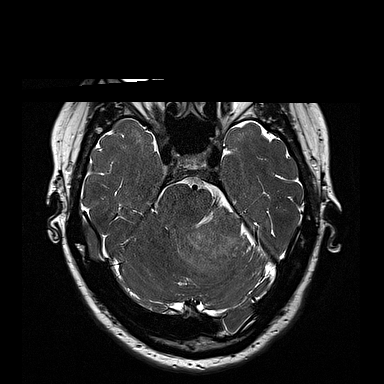
Routine MRI of the internal auditory meatuses and cerebellopontine angles, axial plane, 3 T, woman. The patient's left is on the viewer's right.
Slice 56 of 80, T2-weighted 3D SPACE (0.5 mm spacing, numbered from below).
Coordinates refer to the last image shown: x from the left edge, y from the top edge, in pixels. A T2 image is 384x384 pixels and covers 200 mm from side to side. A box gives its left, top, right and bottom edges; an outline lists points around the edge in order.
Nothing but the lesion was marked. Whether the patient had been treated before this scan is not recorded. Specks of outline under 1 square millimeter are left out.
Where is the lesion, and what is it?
Left vestibular schwannoma: box [185, 208, 242, 257]. Longest in-plane diameter 33 mm, perpendicular width 24 mm. Its signal is lower than that of CSF on this sequence.
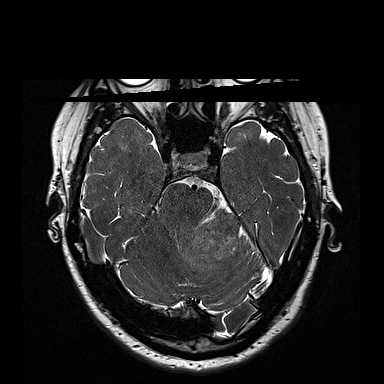
Slice 58 of 80.
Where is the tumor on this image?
Schwannoma, box [190, 209, 240, 258]. Longest in-plane diameter 29 mm, perpendicular width 24 mm. Compared with the bright fluid it appears gray.
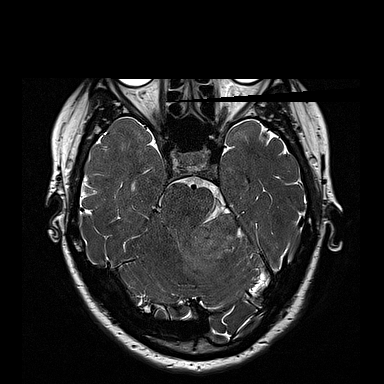
Slice 60 of 80.
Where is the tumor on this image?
Schwannoma, box [194, 215, 237, 256]. Longest in-plane diameter 27 mm, perpendicular width 21 mm.
These levels pass through the upper part of the tumor, which is 35 mm tall in all.